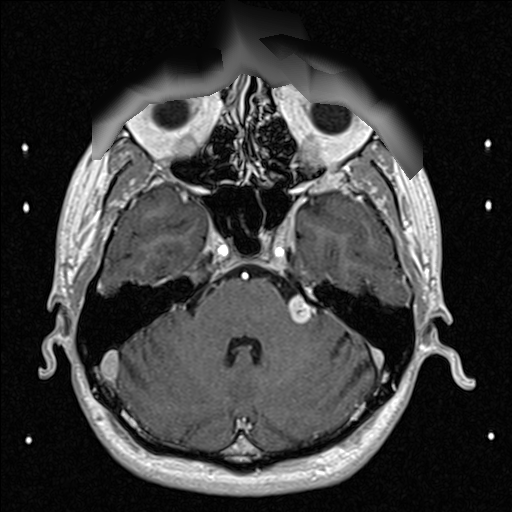
54-year-old male patient. Axial 1.5 T MRI through the skull base and posterior fossa, done to plan Gamma Knife treatment; right side of the patient on the left.
Contrast-enhanced T1-weighted image, slice 35/120 from the bottom; slice spacing 1.5 mm.
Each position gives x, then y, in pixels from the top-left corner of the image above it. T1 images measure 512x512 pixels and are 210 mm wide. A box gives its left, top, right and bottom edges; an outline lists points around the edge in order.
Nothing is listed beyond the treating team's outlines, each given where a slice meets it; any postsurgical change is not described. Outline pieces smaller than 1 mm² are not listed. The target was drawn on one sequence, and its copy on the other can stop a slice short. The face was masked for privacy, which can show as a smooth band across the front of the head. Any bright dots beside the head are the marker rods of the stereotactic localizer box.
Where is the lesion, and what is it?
Left acoustic neuroma (vestibular schwannoma): box {"left": 288, "top": 295, "right": 312, "bottom": 324}. It measures 12 x 9.4 mm on this slice (longest diameter and the width at right angles to it). It enhances and is brighter than brain.
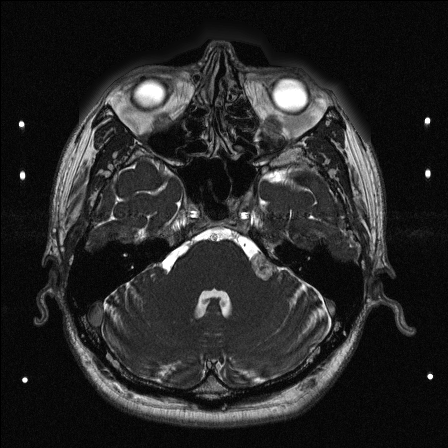
High-resolution T2-weighted (CISS) image at about the same level (slice 22 of 80).
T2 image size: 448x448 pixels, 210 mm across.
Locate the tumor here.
The tumor on this image: box {"left": 252, "top": 253, "right": 274, "bottom": 279}. It measures 12 x 10 mm on this slice (longest diameter and the width at right angles to it). Compared with the bright fluid it appears gray.
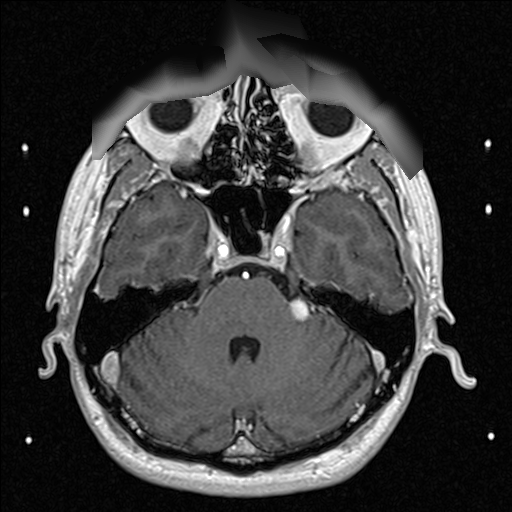
Next slice up, contrast-enhanced T1-weighted (36 of 120).
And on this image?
The tumor on this image: box {"left": 289, "top": 299, "right": 310, "bottom": 321}. It measures 9.5 x 7.9 mm on this slice (longest diameter and the width at right angles to it). The lesion enhances fairly homogeneously.
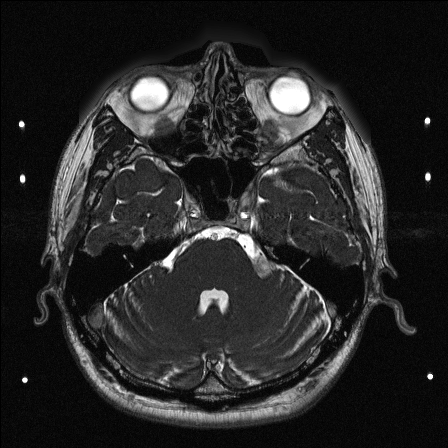
High-resolution T2-weighted (CISS) image at about the same level (slice 23 of 80).
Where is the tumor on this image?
The tumor on this image: box {"left": 253, "top": 256, "right": 271, "bottom": 277}. It measures 10 x 7.8 mm on this slice (longest diameter and the width at right angles to it).
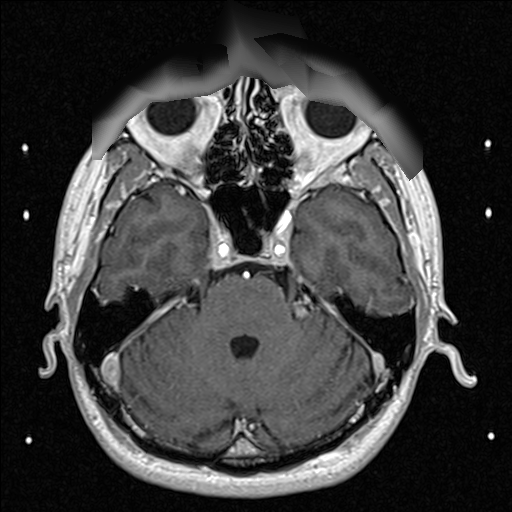
Next slice up, contrast-enhanced T1-weighted (37 of 120).
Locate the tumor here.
The tumor on this image: box {"left": 296, "top": 308, "right": 308, "bottom": 317}. It measures 4.9 x 4.1 mm on this slice (longest diameter and the width at right angles to it). The tumor's outline ends on this slice.
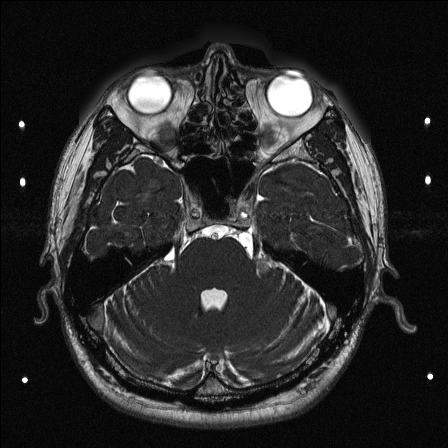
High-resolution T2-weighted (CISS) image at about the same level (slice 24 of 80).
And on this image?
The tumor on this image: box {"left": 257, "top": 262, "right": 270, "bottom": 274}. It measures 6.5 x 5.2 mm on this slice (longest diameter and the width at right angles to it).
These levels pass through the upper part of a left acoustic neuroma (vestibular schwannoma) that spans 14 mm from bottom to top.